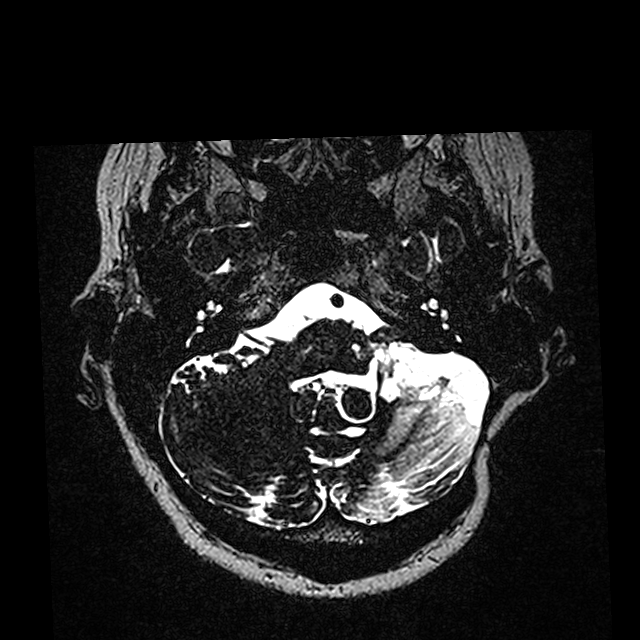
Axial 1.5 T MRI through the temporal bones and posterior fossa of a female patient; standard radiological display.
Slice 53 of 80, high-resolution T2-weighted (SPACE) (0.6 mm spacing, numbered from below).
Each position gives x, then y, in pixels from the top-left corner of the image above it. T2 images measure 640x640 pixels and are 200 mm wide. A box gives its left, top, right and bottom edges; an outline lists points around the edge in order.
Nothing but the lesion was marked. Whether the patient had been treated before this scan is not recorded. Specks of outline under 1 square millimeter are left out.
On the patient's left side there is a vestibular schwannoma: box [371, 324, 410, 344]. On this slice it is 12 mm along its longest axis and 5.9 mm across. Its signal is lower than that of CSF on this sequence.
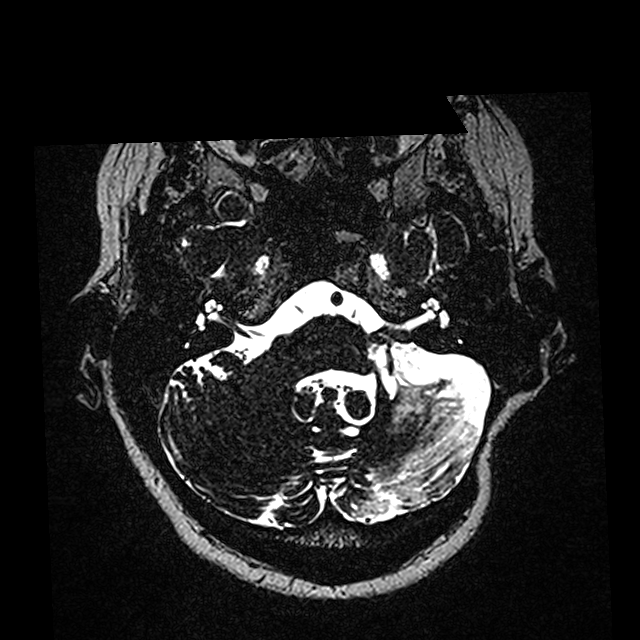
Slice 55 of 80.
Schwannoma, box [369, 327, 411, 344]. On this slice it is 13 mm along its longest axis and 5.6 mm across. Compared with the bright fluid it appears gray.
These levels pass through the middle part of a left vestibular schwannoma that spans 22 mm from bottom to top.